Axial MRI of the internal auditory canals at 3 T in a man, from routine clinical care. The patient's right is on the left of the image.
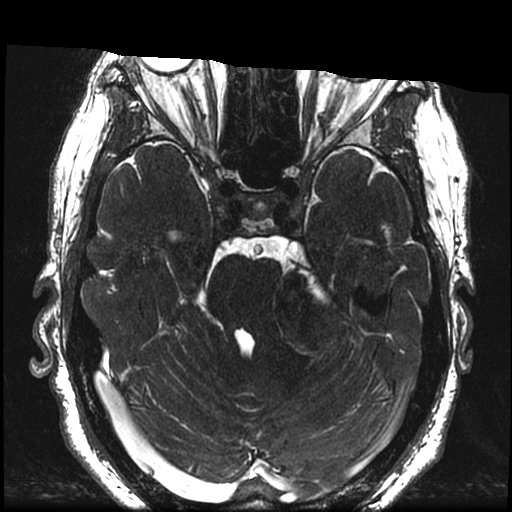
Heavily T2-weighted 3D FIESTA image, slice 58/72 from the bottom; slice spacing 0.5 mm.
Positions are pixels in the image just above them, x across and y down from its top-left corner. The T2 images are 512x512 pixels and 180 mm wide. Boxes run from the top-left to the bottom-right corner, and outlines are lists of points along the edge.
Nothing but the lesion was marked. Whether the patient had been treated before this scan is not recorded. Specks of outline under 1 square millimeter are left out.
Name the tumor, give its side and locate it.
There is a left-sided vestibular schwannoma, outline (293,269), (284,272), (284,277), (275,289), (273,311), (276,325), (294,349), (302,353), (315,353), (333,344), (346,331), (348,319), (333,307), (322,304), (308,290), (308,277). It measures 31 x 23 mm on this slice (longest diameter and the width at right angles to it). Its signal is lower than that of CSF on this sequence.
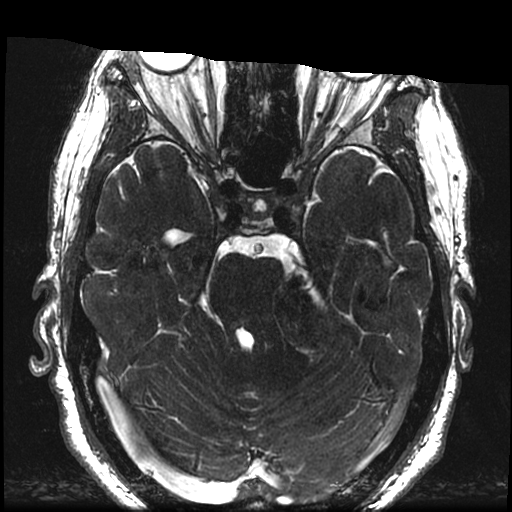
Slice 60 of 72, 1 mm higher.
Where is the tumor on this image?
Schwannoma, outline (296,271), (280,282), (276,288), (275,321), (281,333), (293,346), (318,348), (330,335), (330,320), (327,314), (313,302), (311,292), (305,287), (305,276). It measures 28 x 19 mm on this slice (longest diameter and the width at right angles to it). It is darker than the cerebrospinal fluid.
These levels pass through the upper part of a left vestibular schwannoma that spans 28 mm from bottom to top.